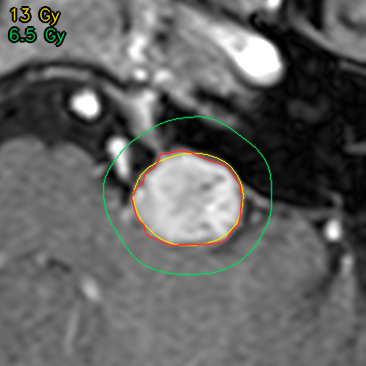
Close-up axial MR images (50 mm field) with the lines of a single-session Gamma Knife plan; 69-year-old woman, patient's left on the viewer's right.
Contrast-enhanced T1-weighted, lower part of the target.
FINDINGS:
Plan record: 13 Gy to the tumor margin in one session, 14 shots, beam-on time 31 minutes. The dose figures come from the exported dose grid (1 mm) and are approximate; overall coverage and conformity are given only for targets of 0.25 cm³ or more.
Red: the target, a left vestibular schwannoma (acoustic neuroma). Yellow: the 13 Gy prescription isodose line. Green: the 6.5 Gy line, half the prescription. On this slice about 95% of the target is inside the prescription isodose.
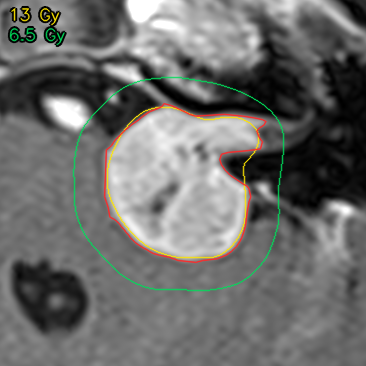
Contrast-enhanced T1-weighted, largest cross-section of the target.
On this slice about 93% of the target is inside the prescription isodose.
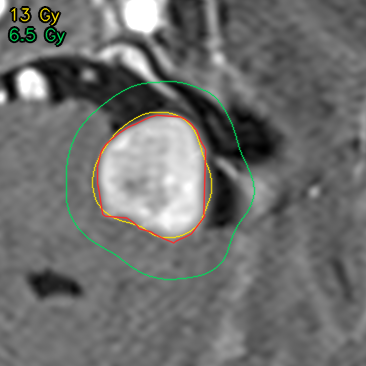
Upper level, contrast-enhanced T1-weighted.
On this slice about 98% of the target is inside the prescription isodose.
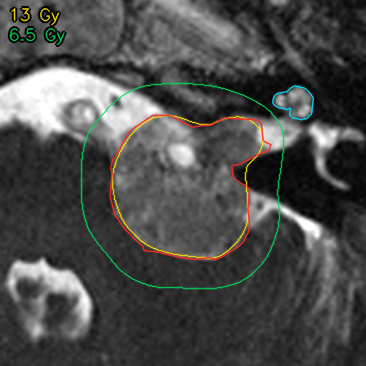
Thin-slice T2-weighted CISS, level of the cochlea.
Cyan: the left cochlea. On this slice about 95% of the target is inside the prescription isodose. The cochlea lies outside the 6.5 Gy line on this slice.
Summary:
The target volume is 3.9 cm³ and the prescription isodose volume is 4.0 cm³. Coverage is about 95% and selectivity about 0.93, for a Paddick conformity index of about 0.88. The gradient index is about 2.6. The maximum dose is about 26 Gy, so the prescription falls on the 51% isodose.
Whole-cochlea dose: mean ~3.9 Gy, maximum ~5.2 Gy.